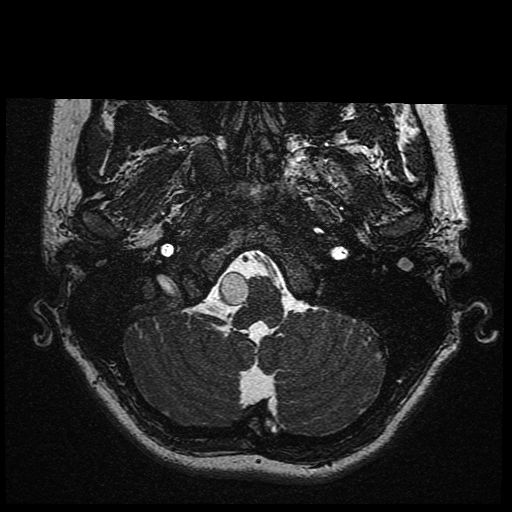
Axial 1.5 T MRI through the temporal bones and posterior fossa of a female patient; standard radiological display.
Slice 17 of 96, high-resolution T2-weighted (FIESTA) (0.4 mm spacing, numbered from below).
FINDINGS:
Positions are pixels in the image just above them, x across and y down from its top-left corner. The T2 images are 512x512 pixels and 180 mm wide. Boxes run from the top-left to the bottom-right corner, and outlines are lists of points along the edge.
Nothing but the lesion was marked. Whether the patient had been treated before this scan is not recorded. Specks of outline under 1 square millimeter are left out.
On the patient's right side there is a vestibular schwannoma: box {"x1": 220, "y1": 273, "x2": 249, "y2": 307}. Longest in-plane diameter 13 mm, perpendicular width 11 mm. Compared with the bright fluid it appears gray.
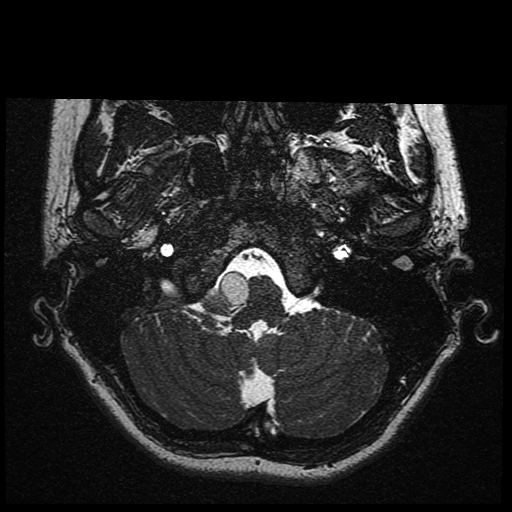
1.2 mm higher: slice 20/96.
Tumor: box {"x1": 204, "y1": 272, "x2": 249, "y2": 317}. Longest in-plane diameter 18 mm, perpendicular width 13 mm. Compared with the bright fluid it appears gray.
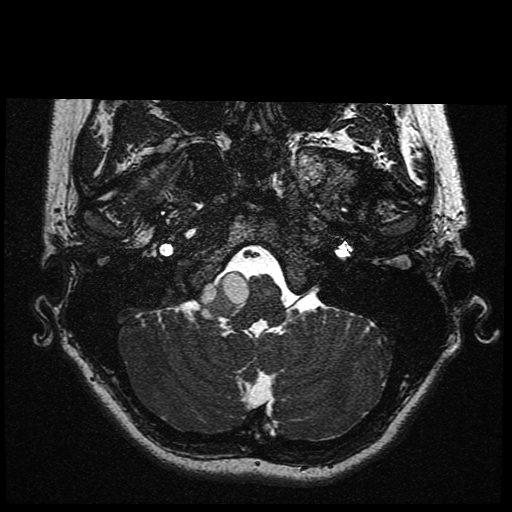
1.2 mm higher: slice 23/96.
Tumor: box {"x1": 197, "y1": 271, "x2": 249, "y2": 320}. Longest in-plane diameter 21 mm, perpendicular width 15 mm. Its signal is lower than that of CSF on this sequence.
Summary:
These levels pass through the lower part of the tumor, which is 33 mm tall in all.